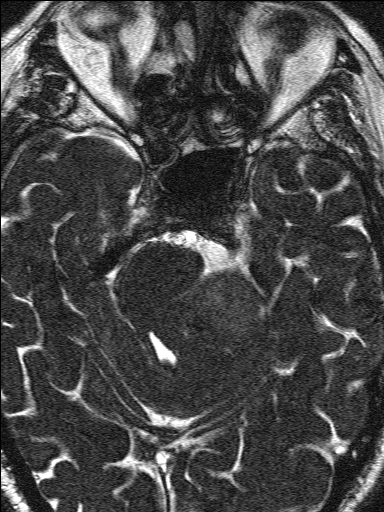
Routine clinical MRI of the inner ear region (axial, 1.5 T), male patient; right side of the patient on the left.
Slice 29 of 40, heavily T2-weighted 3D CISS (0.9 mm spacing, numbered from below).
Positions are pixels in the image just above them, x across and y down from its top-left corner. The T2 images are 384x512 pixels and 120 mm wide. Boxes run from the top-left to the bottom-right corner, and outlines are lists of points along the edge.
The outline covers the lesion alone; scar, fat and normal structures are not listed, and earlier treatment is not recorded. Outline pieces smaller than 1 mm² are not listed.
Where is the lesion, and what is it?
Vestibular schwannoma on the left, box left=165, top=266, right=266, bottom=345. On this slice it is 32 mm along its longest axis and 25 mm across. It is darker than the cerebrospinal fluid.
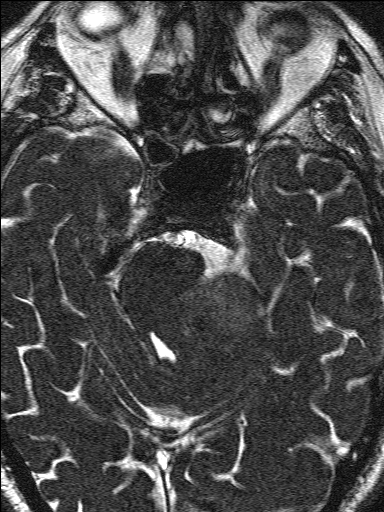
Slice 30 of 40, 0.9 mm higher.
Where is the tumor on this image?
Tumor: box left=177, top=274, right=261, bottom=351. On this slice it is 28 mm along its longest axis and 25 mm across.
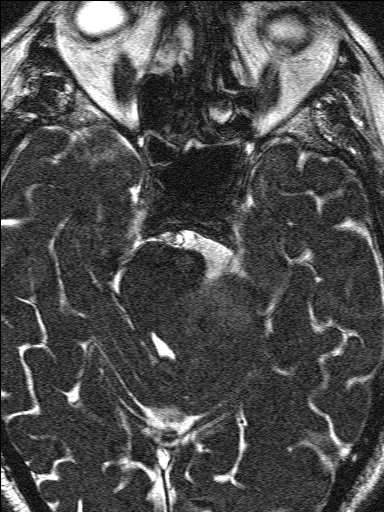
Slice 31 of 40, 0.9 mm higher.
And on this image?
Tumor: box left=175, top=272, right=264, bottom=349. On this slice it is 29 mm along its longest axis and 23 mm across. It is darker than the cerebrospinal fluid.
These levels pass through the upper part of the tumor, which is 34 mm tall in all.